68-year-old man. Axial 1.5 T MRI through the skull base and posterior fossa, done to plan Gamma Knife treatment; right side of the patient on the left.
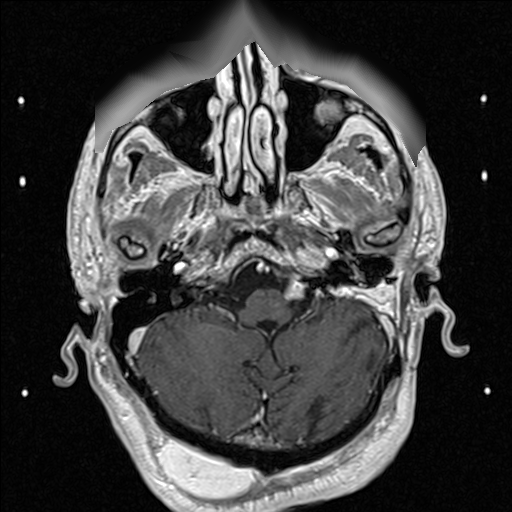
Slice 45 of 120, post-gadolinium T1-weighted (1.5 mm spacing, numbered from below).
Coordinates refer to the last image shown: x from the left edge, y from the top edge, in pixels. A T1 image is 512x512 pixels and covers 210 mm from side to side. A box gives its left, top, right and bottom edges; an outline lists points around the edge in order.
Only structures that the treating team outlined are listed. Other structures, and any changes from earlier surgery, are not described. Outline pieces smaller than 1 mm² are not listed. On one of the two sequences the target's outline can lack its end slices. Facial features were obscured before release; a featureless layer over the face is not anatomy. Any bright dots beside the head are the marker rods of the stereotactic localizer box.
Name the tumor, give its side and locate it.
On the patient's left side there is an acoustic neuroma (vestibular schwannoma): box [291, 281, 304, 297]. It measures 6.8 x 5.5 mm on this slice (longest diameter and the width at right angles to it). It is bright after contrast. This slice clips the lower edge of the tumor.
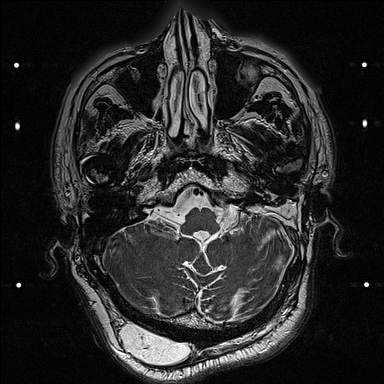
Nearly the same level, thin-slice T2-weighted TSE, slice 5/40.
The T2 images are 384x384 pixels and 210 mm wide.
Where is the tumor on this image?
The tumor on this image: box [218, 201, 229, 214]. It measures 7 x 5.8 mm on this slice (longest diameter and the width at right angles to it).
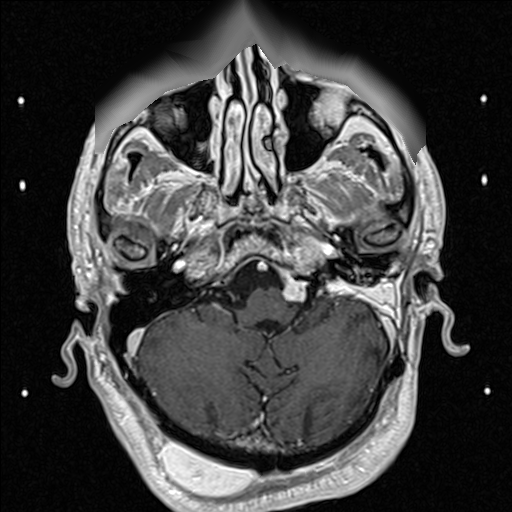
Next slice up, post-gadolinium T1-weighted (46 of 120).
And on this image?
The tumor on this image: box [281, 282, 306, 302]. It measures 10 x 8.8 mm on this slice (longest diameter and the width at right angles to it). It enhances and is brighter than brain.
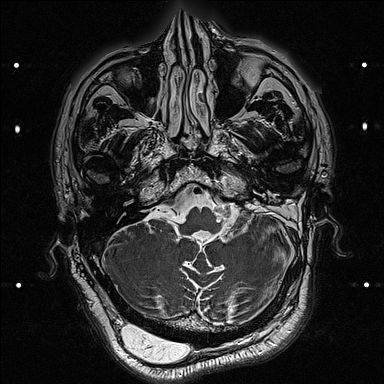
Nearly the same level, thin-slice T2-weighted TSE, slice 6/40.
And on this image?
The tumor on this image: box [212, 202, 230, 217]. It measures 10 x 9.2 mm on this slice (longest diameter and the width at right angles to it).
These levels pass through the lower part of a left acoustic neuroma (vestibular schwannoma) that spans 15 mm from bottom to top.